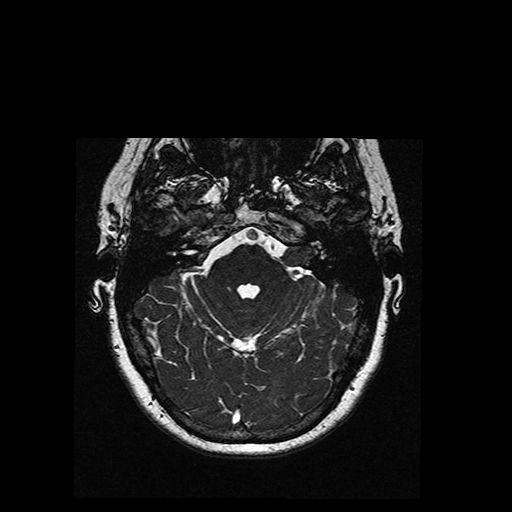
Axial MRI of the internal auditory canals at 1.5 T in a woman, from routine clinical care. The patient's right is on the left of the image.
Slice 73 of 144, high-resolution T2-weighted (FIESTA) (0.4 mm spacing, numbered from below).
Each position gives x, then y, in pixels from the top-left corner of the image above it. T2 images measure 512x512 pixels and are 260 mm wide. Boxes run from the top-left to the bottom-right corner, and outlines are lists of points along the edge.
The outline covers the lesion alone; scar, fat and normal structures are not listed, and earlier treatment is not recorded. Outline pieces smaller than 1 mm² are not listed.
There is a left-sided vestibular schwannoma (acoustic neuroma), outline (283 263), (285 266), (299 267), (302 265), (303 261), (305 259), (311 257), (315 253), (314 248), (309 247), (309 246), (289 247), (283 254). It measures 17 x 11 mm on this slice (longest diameter and the width at right angles to it). Its signal is lower than that of CSF on this sequence.
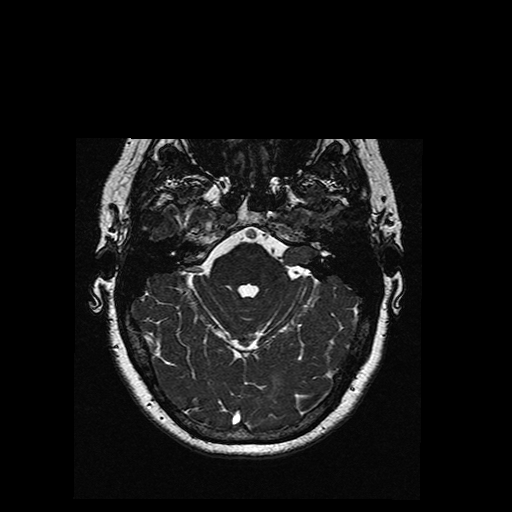
1.2 mm higher: slice 76/144.
The tumor on this image: outline (283 261), (289 266), (304 264), (310 259), (312 259), (312 257), (319 255), (320 251), (311 246), (290 247), (285 251), (283 255). It measures 19 x 10 mm on this slice (longest diameter and the width at right angles to it). It is darker than the cerebrospinal fluid.
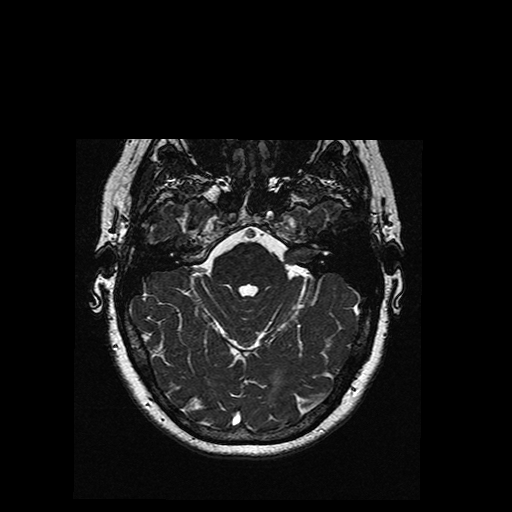
1.2 mm higher: slice 79/144.
The tumor on this image: outline (284 261), (287 264), (297 264), (301 261), (316 256), (317 254), (319 254), (319 250), (316 250), (315 248), (298 248), (296 250), (287 250), (286 252), (284 252). It measures 19 x 8.2 mm on this slice (longest diameter and the width at right angles to it).
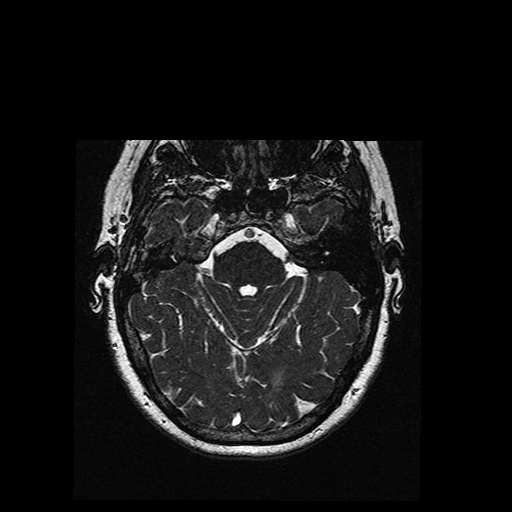
1.2 mm higher: slice 82/144.
The tumor on this image: box {"x1": 284, "y1": 253, "x2": 292, "y2": 265}. It measures 6.7 x 5.1 mm on this slice (longest diameter and the width at right angles to it). The tumor's outline ends on this slice.
Left vestibular schwannoma (acoustic neuroma), 19 x 10 mm at its widest on T2, 9.6 mm craniocaudally; volume 0.73 cm³.